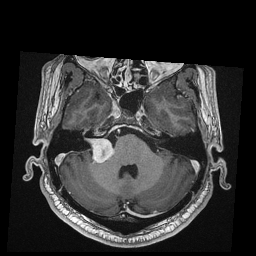
Axial MRI of the internal auditory canals at 1.5 T in a man, from routine clinical care. The patient's right is on the left of the image.
Post-gadolinium T1-weighted image, slice 40/116 from the bottom; slice spacing 1.5 mm.
FINDINGS:
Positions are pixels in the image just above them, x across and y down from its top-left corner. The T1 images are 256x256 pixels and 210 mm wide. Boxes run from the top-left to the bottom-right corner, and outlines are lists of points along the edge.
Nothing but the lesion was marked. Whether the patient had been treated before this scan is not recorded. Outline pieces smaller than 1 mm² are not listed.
Right vestibular schwannoma (acoustic neuroma): box x1=83, y1=137, x2=114, y2=164. It measures 29 x 22 mm on this slice (longest diameter and the width at right angles to it). It enhances and is brighter than brain.
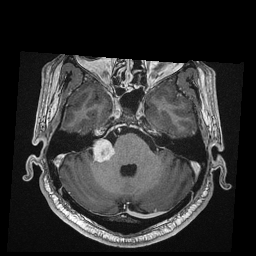
1.5 mm higher: slice 41/116.
The tumor on this image: box x1=92, y1=138, x2=115, y2=162. It measures 21 x 20 mm on this slice (longest diameter and the width at right angles to it).
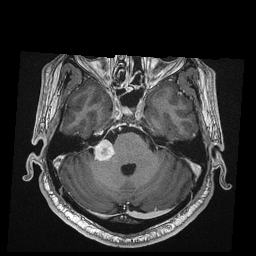
1.5 mm higher: slice 42/116.
The tumor on this image: box x1=94, y1=139, x2=115, y2=162. It measures 20 x 18 mm on this slice (longest diameter and the width at right angles to it). It enhances and is brighter than brain.
Impression:
The tumor is at its widest on slice 40: 29 x 22 mm. Over all slices it is 21 mm tall, with a volume of 4.4 cm³.